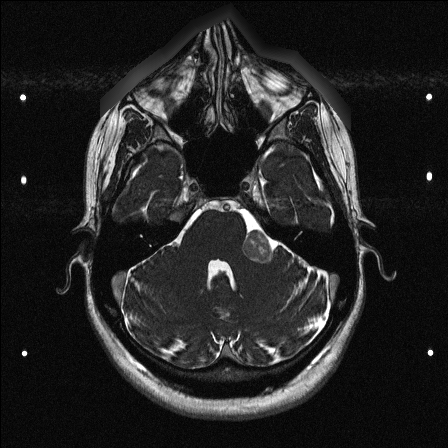
MRI through the posterior fossa, axial plane, 1.5 T. 29-year-old female patient; planning study for stereotactic radiosurgery. Anterior is up and the patient's left is on the viewer's right.
Thin-slice T2-weighted CISS image, slice 35/80 from the bottom; slice spacing 1.5 mm.
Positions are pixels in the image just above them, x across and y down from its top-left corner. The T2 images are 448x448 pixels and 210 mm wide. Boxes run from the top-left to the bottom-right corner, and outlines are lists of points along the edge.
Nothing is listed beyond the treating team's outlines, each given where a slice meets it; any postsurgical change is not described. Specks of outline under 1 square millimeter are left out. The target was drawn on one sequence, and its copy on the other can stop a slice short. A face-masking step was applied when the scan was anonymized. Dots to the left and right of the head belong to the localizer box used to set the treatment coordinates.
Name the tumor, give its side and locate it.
Vestibular schwannoma on the left, box [241, 230, 272, 264]. It measures 17 x 13 mm on this slice (longest diameter and the width at right angles to it). Its signal is lower than that of CSF on this sequence.
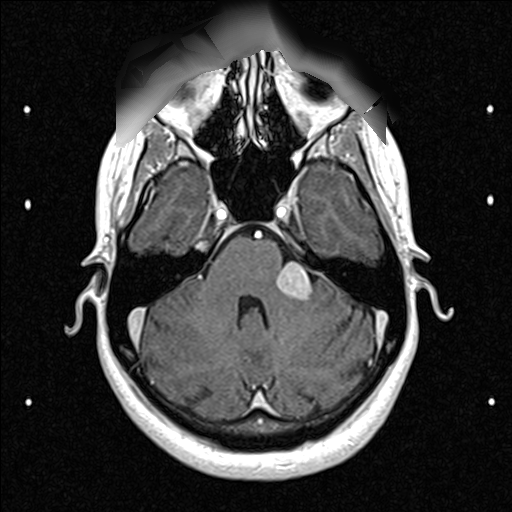
Nearly the same level, T1-weighted with contrast, slice 36/120.
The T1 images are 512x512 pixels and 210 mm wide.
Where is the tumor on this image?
The tumor on this image: box [276, 262, 311, 300]. It measures 17 x 13 mm on this slice (longest diameter and the width at right angles to it). Enhancement is strong and mostly uniform.
This level passes through the upper part of a left vestibular schwannoma that spans 20 mm from bottom to top.